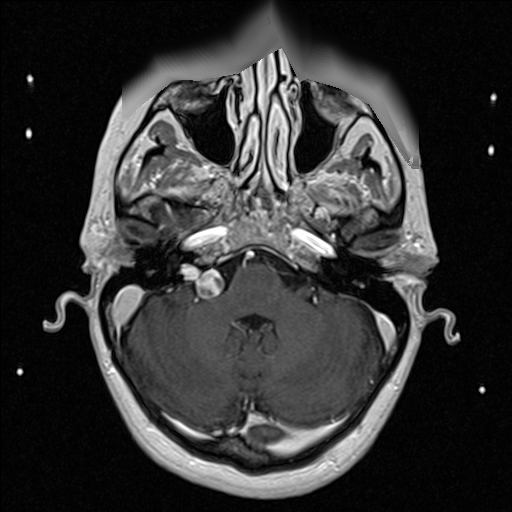
54-year-old woman. Axial 1.5 T MRI through the skull base and posterior fossa, done to plan Gamma Knife treatment; right side of the patient on the left.
T1-weighted with contrast image, slice 47/120 from the bottom; slice spacing 1.5 mm.
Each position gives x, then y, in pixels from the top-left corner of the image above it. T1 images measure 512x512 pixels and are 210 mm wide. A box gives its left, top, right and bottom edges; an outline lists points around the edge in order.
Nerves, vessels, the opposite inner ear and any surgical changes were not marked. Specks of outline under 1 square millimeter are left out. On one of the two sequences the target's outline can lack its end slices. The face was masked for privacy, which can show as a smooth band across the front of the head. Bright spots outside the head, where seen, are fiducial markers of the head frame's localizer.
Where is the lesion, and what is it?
Vestibular schwannoma on the right, box left=179, top=264, right=224, bottom=299. Longest in-plane diameter 19 mm, perpendicular width 13 mm. Enhancement is heterogeneous, with some poorly enhancing parts.
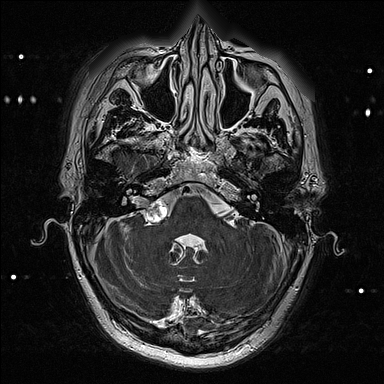
The matching T2-weighted 3D turbo spin-echo slice (8 of 40).
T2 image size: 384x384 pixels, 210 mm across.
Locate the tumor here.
Schwannoma, box left=133, top=196, right=167, bottom=223. Longest in-plane diameter 20 mm, perpendicular width 13 mm.
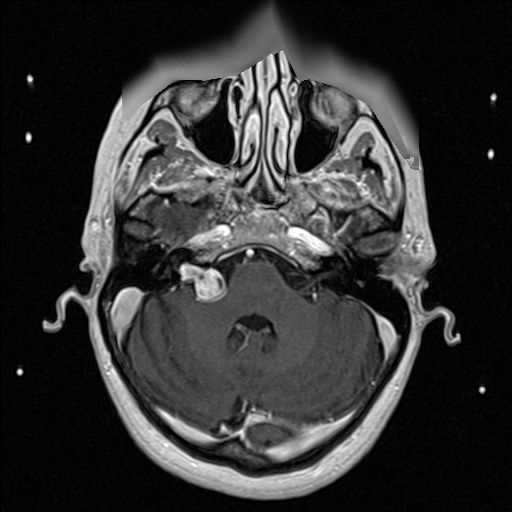
Slice 48 of 120, T1-weighted with contrast.
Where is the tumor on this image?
Schwannoma, box left=179, top=263, right=225, bottom=300. Longest in-plane diameter 20 mm, perpendicular width 13 mm. It enhances and is brighter than brain.
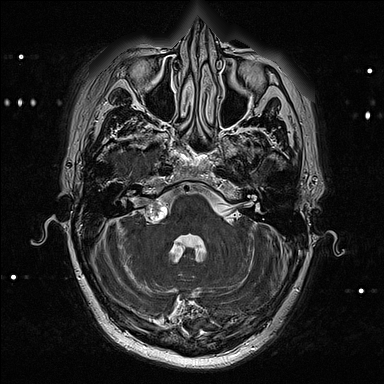
The matching T2-weighted 3D turbo spin-echo slice (9 of 40).
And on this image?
Schwannoma, box left=133, top=196, right=168, bottom=223. Longest in-plane diameter 20 mm, perpendicular width 13 mm.
These levels pass through the middle part of the tumor, which is 16 mm tall in all.